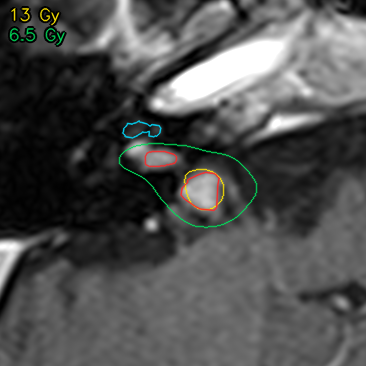
Gamma Knife treatment plan for a 75-year-old female patient, shown on enlarged axial MRI (50 mm across). The patient's right is on the left of the image.
Lower level, contrast-enhanced T1-weighted.
FINDINGS:
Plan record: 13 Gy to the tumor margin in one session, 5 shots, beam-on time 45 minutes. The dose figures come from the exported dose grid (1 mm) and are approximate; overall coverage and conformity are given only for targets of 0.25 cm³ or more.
Red: the target, a right vestibular schwannoma. Yellow: the 13 Gy prescription isodose line. Green: the 6.5 Gy line, half the prescription. Cyan: the right cochlea. On this slice about 66% of the target is inside the prescription isodose, and the rest lies outside it. On this slice the 6.5 Gy line does not reach the cochlea.
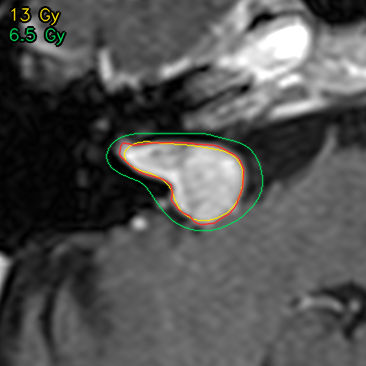
Level of the largest cross-section, contrast-enhanced T1-weighted.
On this slice about 94% of the target is inside the prescription isodose.
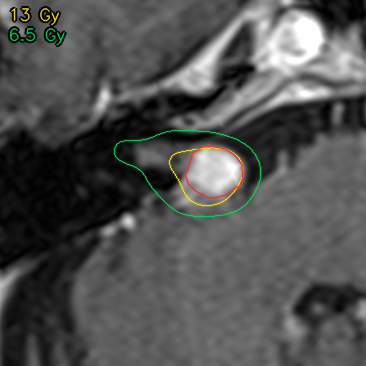
Contrast-enhanced T1-weighted, upper part of the target.
On this slice about 98% of the target is inside the prescription isodose.
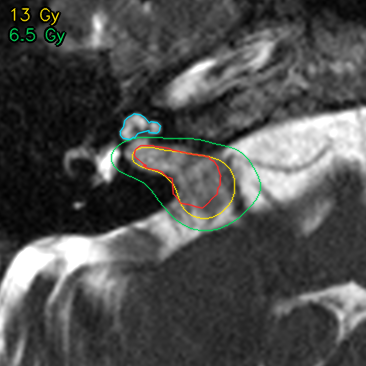
Cochlear level, heavily T2-weighted 3D CISS.
On this slice about 96% of the target is inside the prescription isodose. On this slice the 6.5 Gy line does not reach the cochlea.
IMPRESSION:
Target 0.59 cm³; prescription isodose volume 0.60 cm³; coverage ~91%; selectivity ~0.89; Paddick conformity index ~0.81; gradient index ~2.8; maximum dose ~28 Gy (prescription at the 47% isodose).
Over all its slices, the cochlea receives a mean dose of about 3.1 Gy and a maximum of about 8.7 Gy.